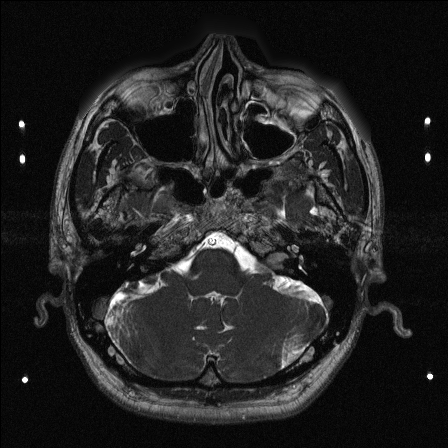
Axial MRI of the head at 1.5 T in a 54-year-old man, acquired for Gamma Knife radiosurgery planning. The patient's right is on the left of the image.
Slice 17 of 80, heavily T2-weighted 3D CISS (1.5 mm spacing, numbered from below).
FINDINGS:
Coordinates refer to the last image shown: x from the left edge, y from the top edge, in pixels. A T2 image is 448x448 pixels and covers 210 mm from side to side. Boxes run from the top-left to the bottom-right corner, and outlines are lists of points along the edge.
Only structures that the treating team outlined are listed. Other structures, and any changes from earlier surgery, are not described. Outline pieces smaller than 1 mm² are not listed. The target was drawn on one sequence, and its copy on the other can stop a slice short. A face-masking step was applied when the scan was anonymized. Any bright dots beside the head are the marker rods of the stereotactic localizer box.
On the patient's left side there is a vestibular schwannoma (acoustic neuroma): outline (x=288, y=257), (x=285, y=259), (x=282, y=266), (x=276, y=267), (x=273, y=269), (x=265, y=269), (x=261, y=264), (x=262, y=260), (x=276, y=253), (x=285, y=254). On this slice it is 13 mm along its longest axis and 6.9 mm across. Its signal is lower than that of CSF on this sequence.
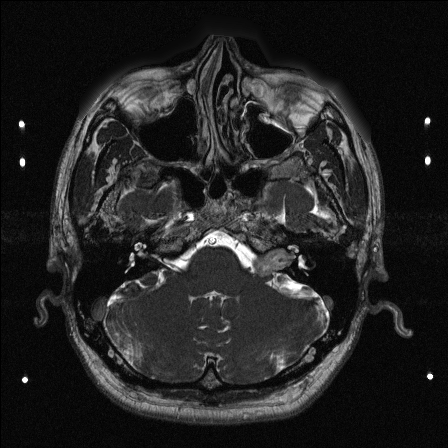
Slice 18 of 80, heavily T2-weighted 3D CISS.
Tumor: outline (x=293, y=257), (x=282, y=270), (x=266, y=276), (x=262, y=275), (x=258, y=273), (x=254, y=266), (x=254, y=261), (x=256, y=257), (x=264, y=255), (x=274, y=250), (x=283, y=250). On this slice it is 19 mm along its longest axis and 11 mm across. It is darker than the cerebrospinal fluid.
Impression:
These levels pass through the lower part of the tumor, which is 14 mm tall in all.